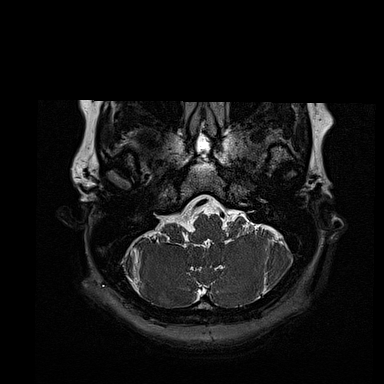
Routine MRI of the internal auditory meatuses and cerebellopontine angles, axial plane, 3 T, woman. The patient's left is on the viewer's right.
Slice 9 of 60, high-resolution T2-weighted (SPACE) (0.5 mm spacing, numbered from below).
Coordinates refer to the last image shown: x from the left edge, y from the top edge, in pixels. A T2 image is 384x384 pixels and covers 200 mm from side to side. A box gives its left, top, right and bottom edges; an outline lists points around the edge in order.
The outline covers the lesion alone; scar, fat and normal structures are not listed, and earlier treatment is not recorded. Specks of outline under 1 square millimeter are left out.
On the patient's right side there is a vestibular schwannoma (acoustic neuroma): box (x1=166 y1=227 x2=175 y2=232). Longest in-plane diameter 5 mm, perpendicular width 3.8 mm. The tumor's outline begins on this slice and continues upward.
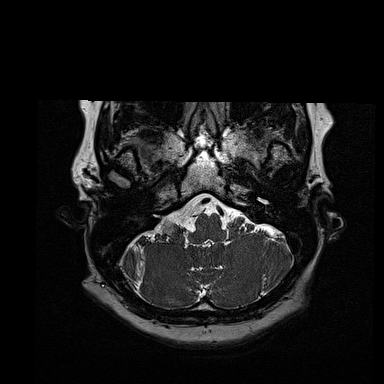
Slice 11 of 60, 1 mm higher.
The tumor on this image: outline (164,221), (161,225), (162,232), (164,232), (166,235), (172,235), (172,232), (175,230), (175,225), (170,221). Longest in-plane diameter 8.3 mm, perpendicular width 7.6 mm. Compared with the bright fluid it appears gray.
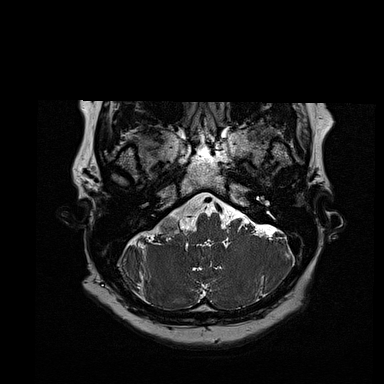
Slice 13 of 60, 1 mm higher.
The tumor on this image: outline (164,218), (161,223), (161,232), (163,234), (168,234), (168,233), (173,232), (178,225), (177,219). Longest in-plane diameter 11 mm, perpendicular width 8.5 mm. Compared with the bright fluid it appears gray.
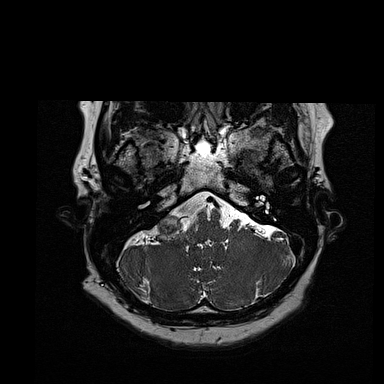
Slice 15 of 60, 1 mm higher.
The tumor on this image: outline (175,216), (166,216), (159,222), (159,231), (162,234), (170,235), (170,234), (176,232), (181,227), (180,220). Longest in-plane diameter 12 mm, perpendicular width 9.7 mm. Its signal is lower than that of CSF on this sequence.
These levels pass through the lower part of the tumor, which is 22 mm tall in all.